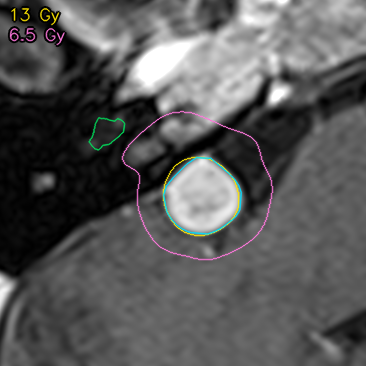
Radiosurgery plan review: outlines and dose lines on magnified axial MRI, field 50 mm wide, radiological orientation. 39-year-old female patient.
Contrast-enhanced T1-weighted, lower part of the target.
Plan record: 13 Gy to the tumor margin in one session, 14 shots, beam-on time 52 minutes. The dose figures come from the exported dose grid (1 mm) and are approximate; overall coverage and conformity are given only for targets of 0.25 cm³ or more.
The cyan line is the outline of the target, a right vestibular schwannoma. The yellow line is the prescription isodose, 13 Gy, and the pink line is half of it, 6.5 Gy. The green line outlines the right cochlea. The prescription line covers about 98% of the target on this slice. The cochlea lies outside the 6.5 Gy line on this slice.
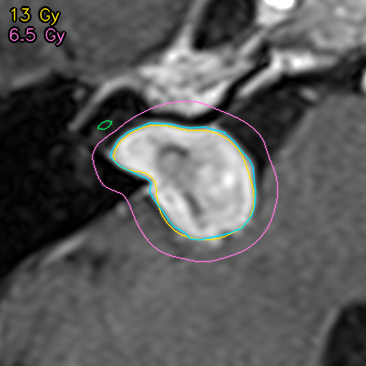
Level of the largest cross-section, contrast-enhanced T1-weighted.
The prescription line covers about 94% of the target on this slice. The cochlea lies outside the 6.5 Gy line on this slice.
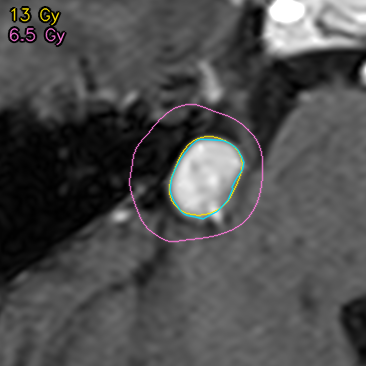
Upper level, contrast-enhanced T1-weighted.
The prescription line covers about 98% of the target on this slice.
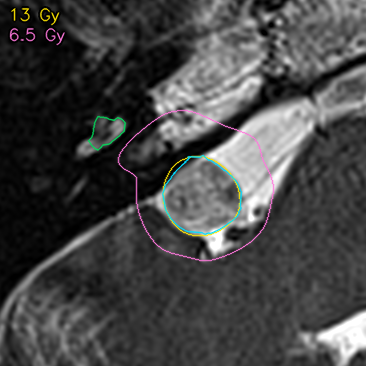
T2-weighted 3D turbo spin-echo, level of the cochlea.
The prescription line encloses essentially the whole target on this slice. The cochlea lies outside the 6.5 Gy line on this slice.
Target 1.7 cm³; prescription isodose volume 1.7 cm³; coverage ~96%; selectivity ~0.95; Paddick conformity index ~0.91; gradient index ~2.7; maximum dose ~28 Gy (prescription at the 47% isodose).
Whole-cochlea dose: mean ~2.8 Gy, maximum ~5.5 Gy.